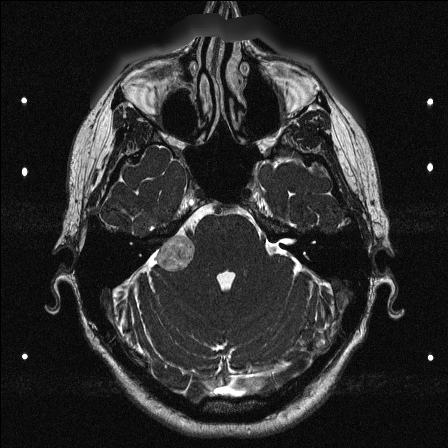
MRI through the posterior fossa, axial plane, 1.5 T. 51-year-old woman; planning study for stereotactic radiosurgery. Anterior is up and the patient's left is on the viewer's right.
CISS image, slice 41/80 from the bottom; slice spacing 1 mm.
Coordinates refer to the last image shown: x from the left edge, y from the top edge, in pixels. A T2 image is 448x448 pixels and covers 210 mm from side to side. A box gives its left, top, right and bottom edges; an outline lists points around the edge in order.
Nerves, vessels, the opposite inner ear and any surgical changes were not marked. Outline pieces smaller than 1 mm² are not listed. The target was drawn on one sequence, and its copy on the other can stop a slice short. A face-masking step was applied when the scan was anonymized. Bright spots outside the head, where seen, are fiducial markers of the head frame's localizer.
There is a right-sided vestibular schwannoma (acoustic neuroma), box [157, 236, 194, 271]. On this slice it is 19 mm along its longest axis and 17 mm across. Compared with the bright fluid it appears gray.
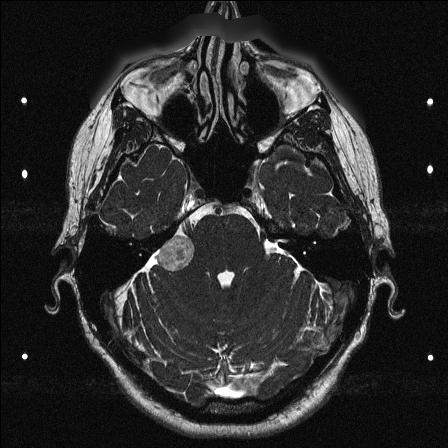
Slice 42 of 80, CISS.
The tumor on this image: box [158, 236, 194, 271]. On this slice it is 19 mm along its longest axis and 15 mm across.
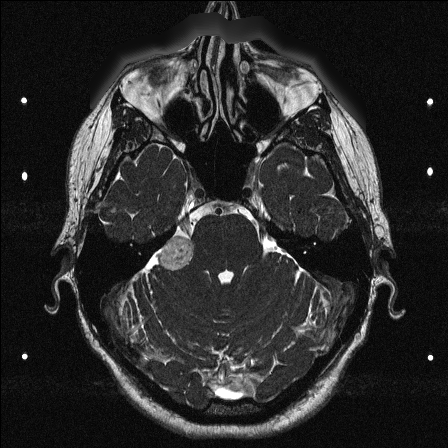
Slice 43 of 80, CISS.
The tumor on this image: box [158, 236, 193, 270]. On this slice it is 18 mm along its longest axis and 15 mm across. Its signal is lower than that of CSF on this sequence.
These levels pass through the upper part of the tumor, which is 19 mm tall in all.